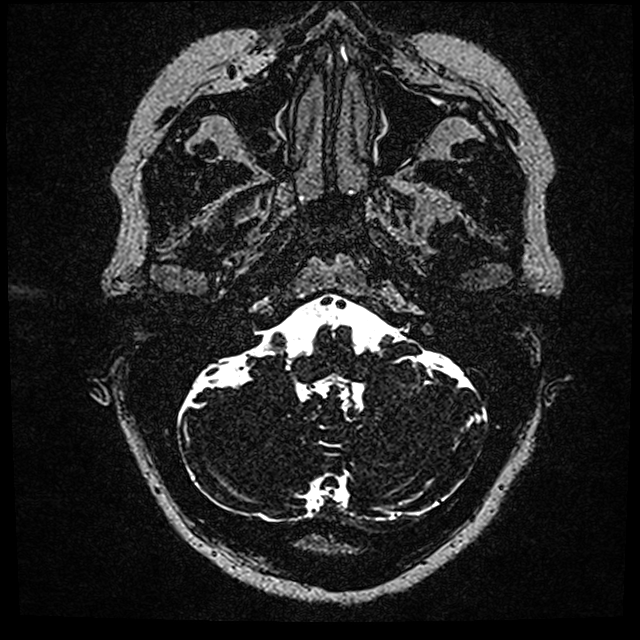
Axial 1.5 T MRI through the temporal bones and posterior fossa of a female patient; standard radiological display.
High-resolution T2-weighted (SPACE), slice 23 of 72 (counted upward, 0.6 mm apart).
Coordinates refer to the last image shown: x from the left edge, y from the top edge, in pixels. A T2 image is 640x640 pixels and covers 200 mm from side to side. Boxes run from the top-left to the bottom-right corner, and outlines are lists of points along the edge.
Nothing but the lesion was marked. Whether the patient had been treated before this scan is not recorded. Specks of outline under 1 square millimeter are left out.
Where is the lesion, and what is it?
On the patient's right side there is a vestibular schwannoma: box [271, 332, 285, 348]. On this slice it is 5.7 mm along its longest axis and 5.2 mm across. This slice clips the lower edge of the tumor.
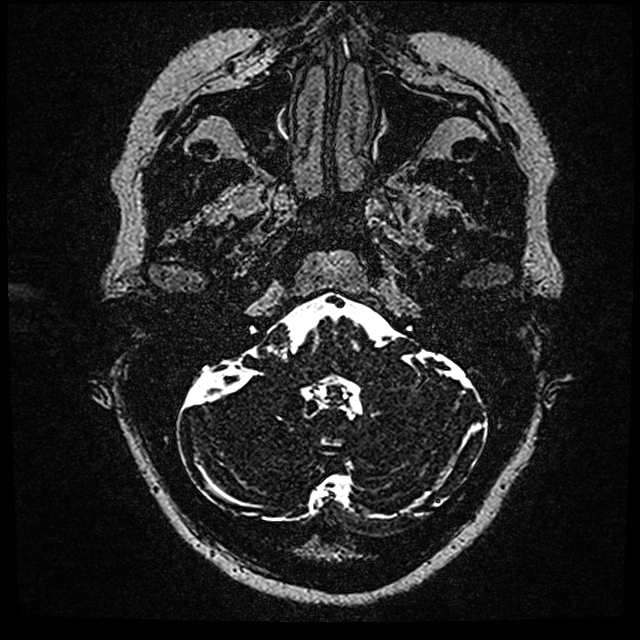
1.2 mm higher: slice 25/72.
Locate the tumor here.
Schwannoma, outline (279, 323), (279, 324), (277, 324), (276, 329), (274, 329), (271, 332), (271, 343), (276, 344), (276, 345), (287, 345), (288, 344), (287, 323). On this slice it is 7.9 mm along its longest axis and 6.5 mm across. Compared with the bright fluid it appears gray.
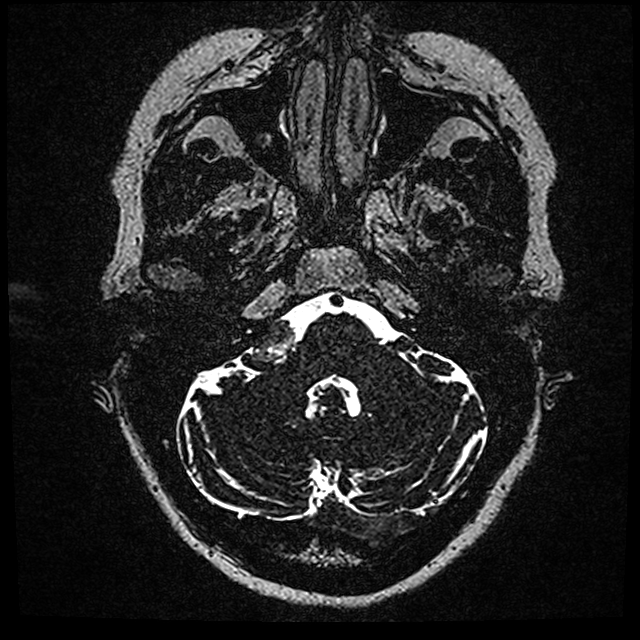
1.2 mm higher: slice 27/72.
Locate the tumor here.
Schwannoma, outline (287, 319), (275, 319), (274, 323), (265, 332), (265, 334), (259, 338), (256, 344), (256, 353), (259, 359), (269, 361), (279, 360), (290, 351), (293, 343), (293, 333). On this slice it is 15 mm along its longest axis and 10 mm across. Compared with the bright fluid it appears gray.
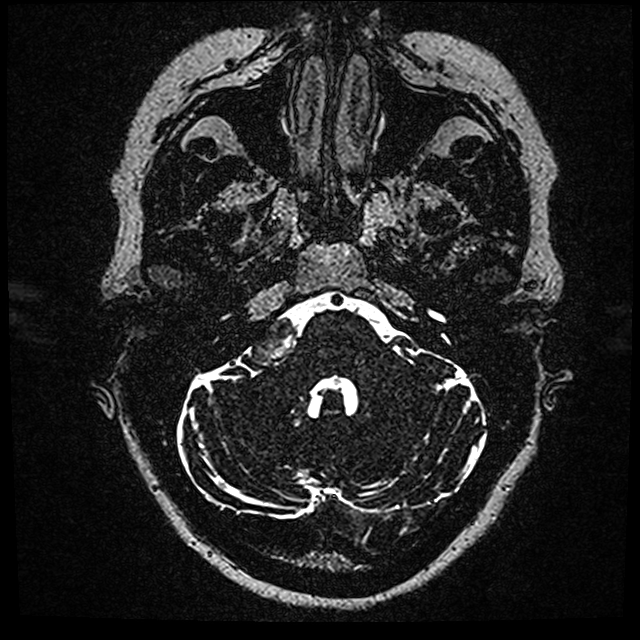
1.2 mm higher: slice 29/72.
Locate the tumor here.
Schwannoma, outline (289, 320), (277, 320), (272, 323), (269, 331), (263, 338), (259, 339), (257, 344), (252, 348), (251, 357), (254, 361), (262, 364), (276, 365), (291, 356), (299, 344), (299, 339), (295, 328). On this slice it is 17 mm along its longest axis and 11 mm across.
These levels pass through the lower part of a right vestibular schwannoma that spans 15 mm from bottom to top.